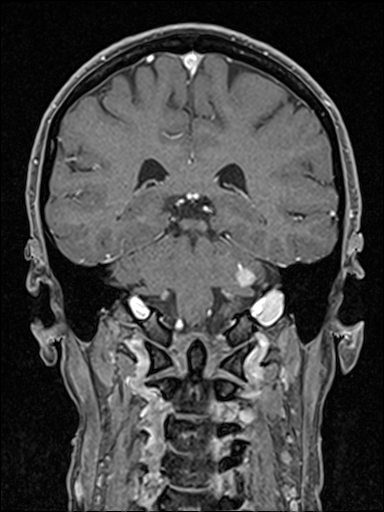
Coronal 1.5 T MRI through the temporal bones and posterior fossa of a female patient; standard radiological display.
Slice 30 of 36, contrast-enhanced T1-weighted (0.9 mm spacing, numbered from anterior to posterior).
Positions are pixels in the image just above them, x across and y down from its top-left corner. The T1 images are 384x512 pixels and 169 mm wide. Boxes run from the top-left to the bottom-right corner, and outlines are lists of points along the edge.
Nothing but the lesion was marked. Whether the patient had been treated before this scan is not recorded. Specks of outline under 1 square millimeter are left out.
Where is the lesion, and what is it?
On the patient's left side there is a vestibular schwannoma (acoustic neuroma): outline [239,270], [238,273], [235,275], [236,276], [235,281], [238,282], [238,287], [241,288], [252,287], [252,285], [254,285], [254,283], [256,282], [256,276], [253,270], [249,268], [243,268]. It measures 9.9 x 9.3 mm on this slice (longest diameter and the width at right angles to it). Enhancement is strong and mostly uniform.
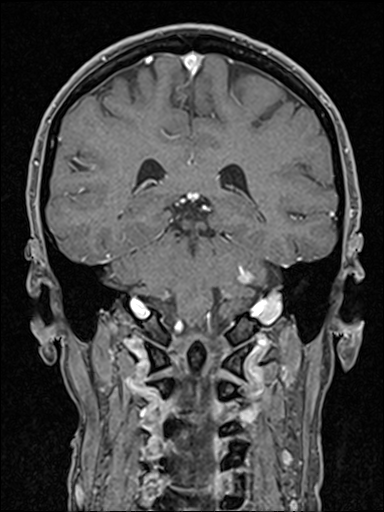
Slice 31 of 36, 0.9 mm further back.
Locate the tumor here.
Schwannoma, outline [250,270], [242,270], [242,274], [237,279], [238,281], [240,281], [240,285], [242,288], [249,287], [249,284], [251,284], [251,282], [254,282], [253,273], [251,273]. It measures 8.6 x 7.3 mm on this slice (longest diameter and the width at right angles to it).
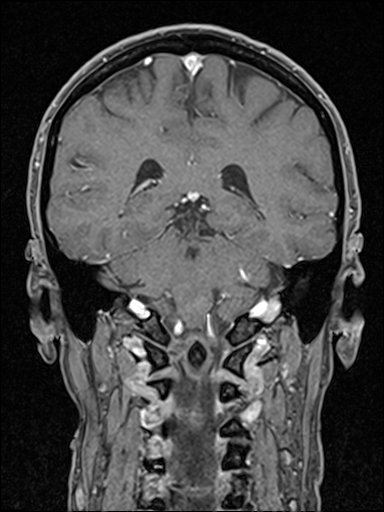
Slice 32 of 36, 0.9 mm further back.
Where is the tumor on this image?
Schwannoma, box {"left": 241, "top": 270, "right": 251, "bottom": 281}. It measures 5.1 x 4.7 mm on this slice (longest diameter and the width at right angles to it). The lesion enhances. This is the most posterior slice with a tumor outline.
These levels pass through the back part of the tumor, which measures 16 mm from front to back in all.